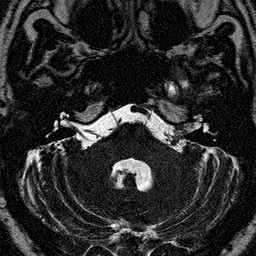
Axial MRI of the internal auditory canals at 1 T in a male patient, from routine clinical care. The patient's right is on the left of the image.
Slice 12 of 30, thin-slice T2-weighted (0.7 mm spacing, numbered from below).
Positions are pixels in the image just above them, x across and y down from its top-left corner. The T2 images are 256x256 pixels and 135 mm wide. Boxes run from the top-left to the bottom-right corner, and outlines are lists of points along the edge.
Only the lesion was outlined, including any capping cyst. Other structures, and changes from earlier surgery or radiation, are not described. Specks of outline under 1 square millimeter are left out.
Left vestibular schwannoma: box left=159, top=121, right=194, bottom=145. It measures 19 x 14 mm on this slice (longest diameter and the width at right angles to it).
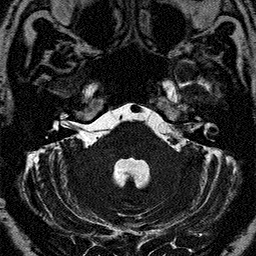
Slice 14 of 30.
The tumor on this image: outline [158, 125], [159, 131], [163, 134], [163, 136], [166, 136], [166, 140], [172, 145], [179, 144], [182, 141], [183, 134], [195, 127], [195, 124], [193, 123], [171, 124], [163, 120], [160, 121]. It measures 20 x 14 mm on this slice (longest diameter and the width at right angles to it).
These levels pass through the middle part of the tumor, which is 8.4 mm tall in all.